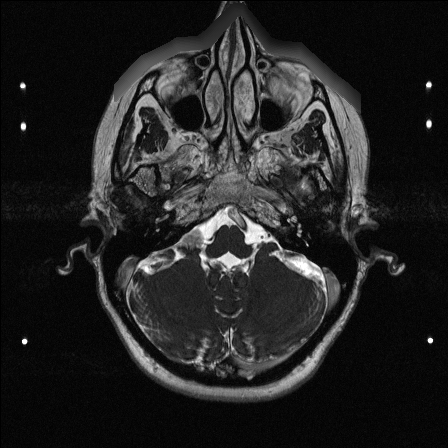
57-year-old female patient. Axial 1.5 T MRI through the skull base and posterior fossa, done to plan Gamma Knife treatment; right side of the patient on the left.
Slice 27 of 80, CISS (1.5 mm spacing, numbered from below).
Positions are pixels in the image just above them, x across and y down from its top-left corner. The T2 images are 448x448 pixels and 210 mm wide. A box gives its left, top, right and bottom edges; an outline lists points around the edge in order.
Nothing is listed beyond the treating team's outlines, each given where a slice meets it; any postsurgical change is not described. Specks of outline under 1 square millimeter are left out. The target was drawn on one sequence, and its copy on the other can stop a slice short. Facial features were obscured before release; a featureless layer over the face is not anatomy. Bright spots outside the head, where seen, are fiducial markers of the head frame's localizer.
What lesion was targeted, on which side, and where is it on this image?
Right vestibular schwannoma: outline (x=203, y=236), (x=201, y=244), (x=193, y=247), (x=183, y=242), (x=183, y=238), (x=190, y=232), (x=198, y=232). Longest in-plane diameter 9.7 mm, perpendicular width 7.3 mm. Its signal is lower than that of CSF on this sequence.
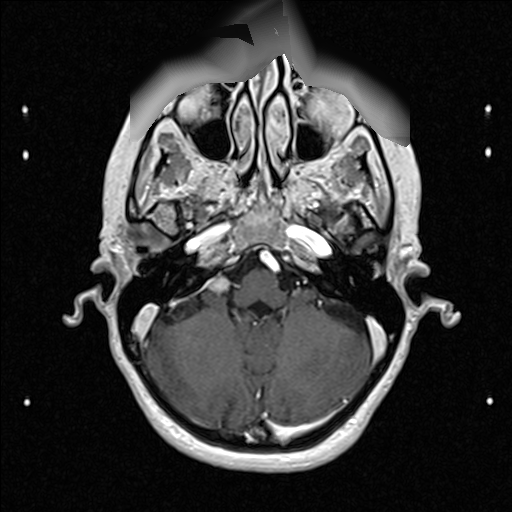
Nearly the same level, contrast-enhanced T1-weighted, slice 33/120.
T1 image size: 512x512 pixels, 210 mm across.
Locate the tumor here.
Schwannoma, outline (x=209, y=288), (x=210, y=284), (x=215, y=279), (x=220, y=278), (x=226, y=279), (x=230, y=282), (x=227, y=290), (x=220, y=293). Longest in-plane diameter 8.8 mm, perpendicular width 6.3 mm. It enhances and is brighter than brain. The tumor's outline begins on this slice and continues upward.
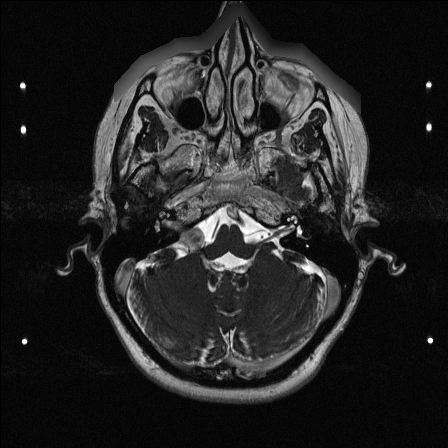
CISS, one slice higher (28/80).
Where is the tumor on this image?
Schwannoma, outline (x=203, y=244), (x=198, y=249), (x=193, y=250), (x=189, y=249), (x=181, y=243), (x=179, y=237), (x=181, y=233), (x=179, y=232), (x=180, y=229), (x=183, y=228), (x=186, y=228), (x=189, y=226), (x=197, y=228), (x=201, y=231), (x=204, y=235). Longest in-plane diameter 13 mm, perpendicular width 10 mm.
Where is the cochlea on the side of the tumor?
Right cochlea: box x1=159, y1=211, x2=170, y2=218.
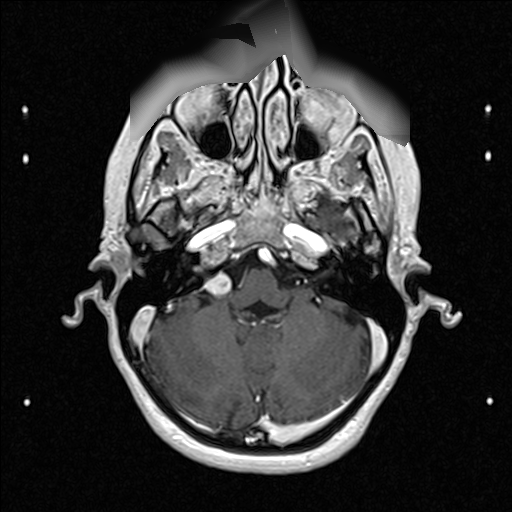
Nearly the same level, contrast-enhanced T1-weighted, slice 34/120.
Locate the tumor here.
Schwannoma, outline (x=204, y=286), (x=205, y=283), (x=208, y=280), (x=219, y=273), (x=224, y=273), (x=229, y=278), (x=231, y=281), (x=230, y=291), (x=220, y=297), (x=215, y=296), (x=207, y=290). Longest in-plane diameter 11 mm, perpendicular width 9.7 mm. The lesion enhances fairly homogeneously.
These levels pass through the lower part of a right vestibular schwannoma that spans 12 mm from bottom to top.
At their closest over all slices, the outlines of the tumor and the cochlea are 2.3 mm apart.